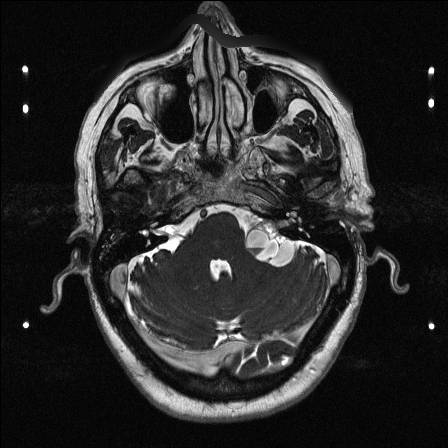
63-year-old woman. Axial 1.5 T MRI through the skull base and posterior fossa, done to plan Gamma Knife treatment; right side of the patient on the left.
Slice 42 of 80, high-resolution T2-weighted (CISS) (1.5 mm spacing, numbered from below).
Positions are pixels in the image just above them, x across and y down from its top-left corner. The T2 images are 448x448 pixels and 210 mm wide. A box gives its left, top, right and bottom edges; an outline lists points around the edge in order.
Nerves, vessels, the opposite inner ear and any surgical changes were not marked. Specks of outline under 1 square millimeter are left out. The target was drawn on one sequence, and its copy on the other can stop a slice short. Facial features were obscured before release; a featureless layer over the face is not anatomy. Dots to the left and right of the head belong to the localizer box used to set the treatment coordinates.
On the patient's left side there is a vestibular schwannoma: outline [294, 260], [286, 266], [278, 268], [255, 260], [245, 249], [243, 244], [248, 230], [246, 218], [254, 215], [266, 220], [292, 221], [289, 226], [278, 229], [281, 235], [295, 243], [296, 250]. Longest in-plane diameter 30 mm, perpendicular width 25 mm.
Left cochlea: box left=286, top=211, right=297, bottom=217.
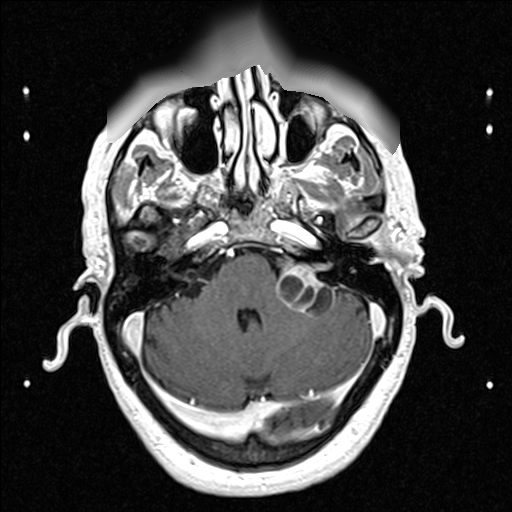
The matching post-gadolinium T1-weighted slice (41 of 120).
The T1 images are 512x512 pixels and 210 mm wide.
Tumor: outline [278, 261], [287, 258], [301, 264], [331, 264], [326, 270], [315, 274], [317, 279], [335, 291], [333, 309], [324, 316], [315, 318], [289, 309], [276, 296], [275, 287], [280, 275]. Longest in-plane diameter 30 mm, perpendicular width 25 mm. Much of its interior does not enhance and looks cystic.
Left cochlea: box left=324, top=254, right=336, bottom=260.
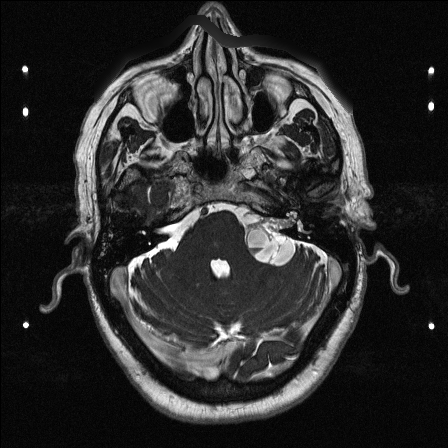
High-resolution T2-weighted (CISS), one slice higher (43/80).
Tumor: outline [287, 266], [277, 267], [257, 262], [250, 254], [245, 241], [244, 218], [246, 213], [254, 212], [263, 217], [290, 218], [293, 221], [291, 227], [279, 231], [293, 239], [297, 246], [294, 256]. Longest in-plane diameter 31 mm, perpendicular width 26 mm.
Left cochlea: box left=286, top=211, right=297, bottom=218.
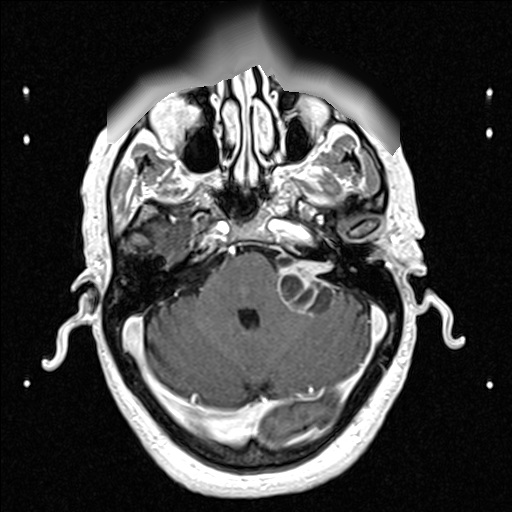
The matching post-gadolinium T1-weighted slice (42 of 120).
Tumor: outline [277, 256], [287, 255], [297, 260], [328, 261], [333, 264], [331, 270], [316, 276], [332, 285], [337, 294], [334, 305], [325, 316], [313, 318], [290, 311], [283, 303], [277, 289]. Longest in-plane diameter 32 mm, perpendicular width 26 mm.
Left cochlea: box left=324, top=253, right=337, bottom=261.
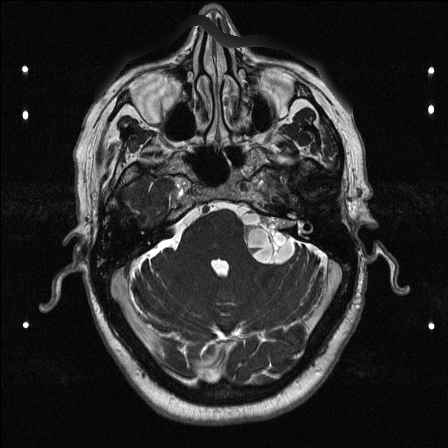
High-resolution T2-weighted (CISS), one slice higher (44/80).
Tumor: outline [291, 259], [277, 266], [256, 261], [247, 250], [243, 237], [241, 219], [246, 212], [254, 210], [263, 216], [293, 223], [289, 227], [277, 229], [294, 239], [295, 251]. Longest in-plane diameter 31 mm, perpendicular width 25 mm.
Left cochlea: box left=287, top=214, right=296, bottom=219.
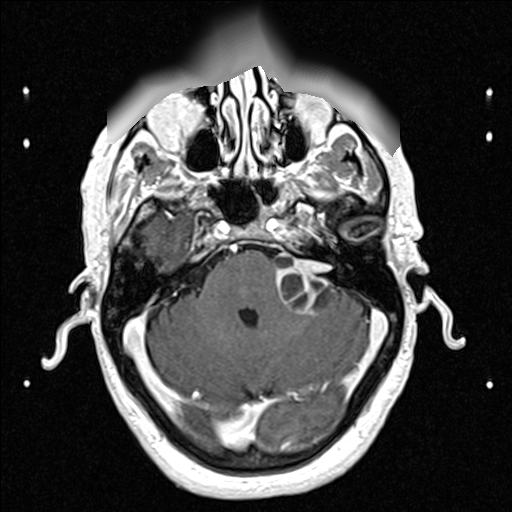
The matching post-gadolinium T1-weighted slice (43 of 120).
Tumor: outline [331, 308], [314, 317], [289, 311], [280, 298], [275, 283], [273, 262], [276, 255], [286, 252], [297, 259], [332, 266], [332, 269], [328, 272], [314, 274], [333, 284], [334, 299]. Longest in-plane diameter 31 mm, perpendicular width 25 mm. It is largely non-enhancing inside, a cystic-looking pattern.
Left cochlea: box left=325, top=256, right=336, bottom=262.
Largest axial size 32 x 26 mm, craniocaudal extent 28 mm, volume 7.7 cm³ (from the T1 outlines on all slices).
Over all slices, the tumor's outline comes within 1 mm of the cochlea's.